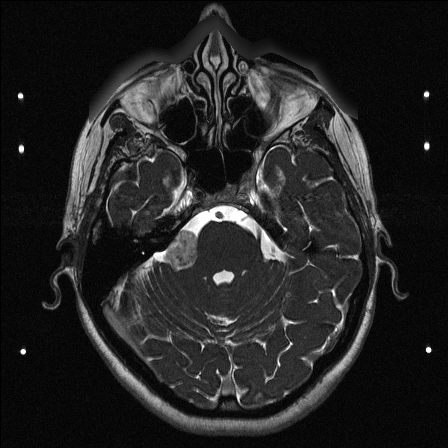
MRI through the posterior fossa, axial plane, 1.5 T. 53-year-old woman; planning study for stereotactic radiosurgery. Anterior is up and the patient's left is on the viewer's right.
Heavily T2-weighted 3D CISS image, slice 21/80 from the bottom; slice spacing 1.5 mm.
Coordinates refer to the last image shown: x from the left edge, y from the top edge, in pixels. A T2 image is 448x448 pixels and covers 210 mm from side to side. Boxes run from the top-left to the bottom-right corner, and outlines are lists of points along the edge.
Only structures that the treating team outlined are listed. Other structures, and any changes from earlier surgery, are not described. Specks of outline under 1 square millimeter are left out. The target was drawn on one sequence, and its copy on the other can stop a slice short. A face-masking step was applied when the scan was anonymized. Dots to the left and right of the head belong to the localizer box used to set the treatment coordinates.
Right vestibular schwannoma: box left=165, top=230, right=198, bottom=270. Longest in-plane diameter 19 mm, perpendicular width 15 mm. It is darker than the cerebrospinal fluid.
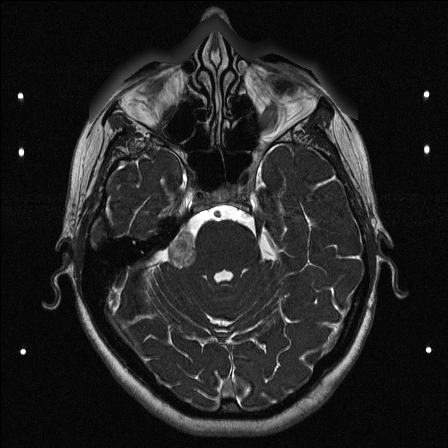
Slice 22 of 80, heavily T2-weighted 3D CISS.
Tumor: box left=168, top=232, right=196, bottom=268. Longest in-plane diameter 17 mm, perpendicular width 13 mm. Compared with the bright fluid it appears gray.
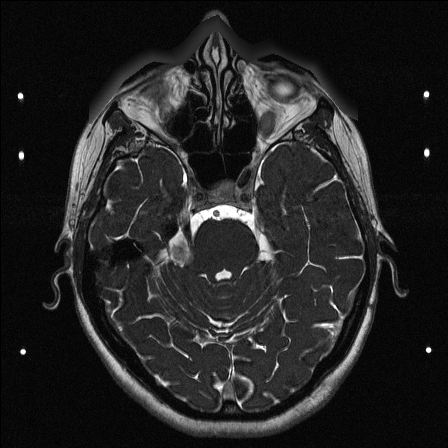
Slice 23 of 80, heavily T2-weighted 3D CISS.
Tumor: box left=173, top=243, right=193, bottom=265. Longest in-plane diameter 11 mm, perpendicular width 9.3 mm. It is darker than the cerebrospinal fluid.
These levels pass through the upper part of a right vestibular schwannoma that spans 18 mm from bottom to top.